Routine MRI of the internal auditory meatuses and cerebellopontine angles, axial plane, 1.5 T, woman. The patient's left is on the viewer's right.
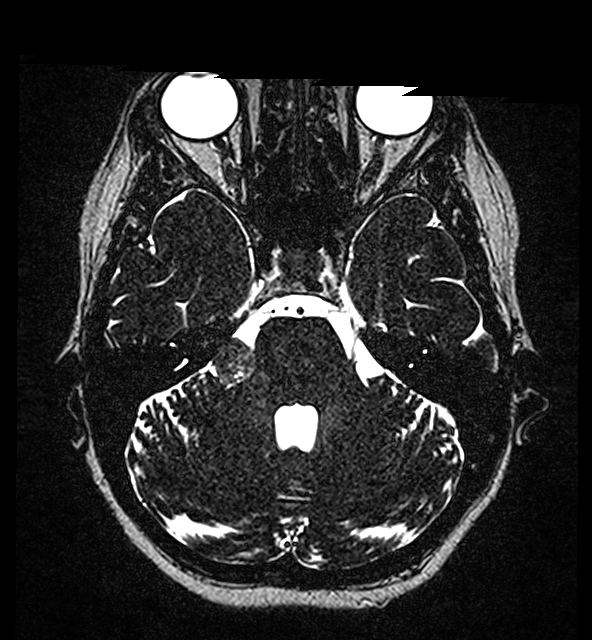
T2-weighted 3D SPACE image, slice 41/72 from the bottom; slice spacing 0.6 mm.
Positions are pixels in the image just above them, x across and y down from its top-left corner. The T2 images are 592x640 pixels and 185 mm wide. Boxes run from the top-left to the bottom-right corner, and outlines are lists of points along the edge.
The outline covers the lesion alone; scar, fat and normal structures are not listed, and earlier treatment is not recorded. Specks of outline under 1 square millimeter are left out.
On the patient's right side there is a vestibular schwannoma: outline (238, 339), (227, 338), (220, 348), (219, 357), (213, 360), (214, 368), (218, 373), (219, 381), (224, 389), (232, 388), (248, 381), (254, 376), (256, 371), (256, 358), (248, 346). It measures 16 x 14 mm on this slice (longest diameter and the width at right angles to it). Compared with the bright fluid it appears gray.
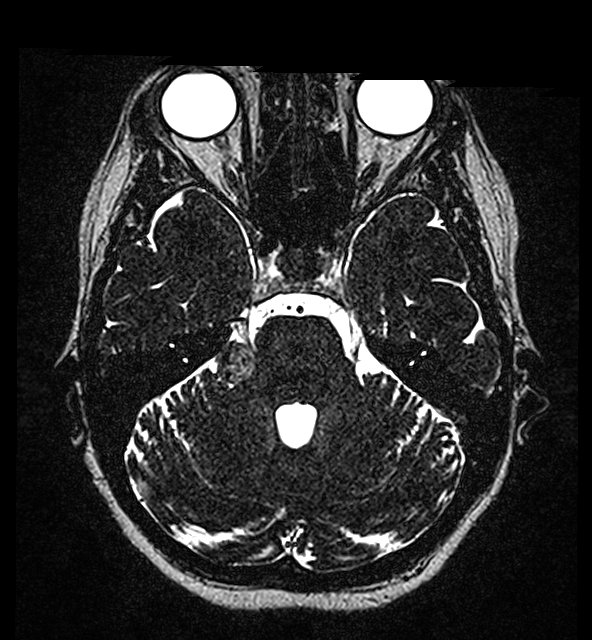
1.2 mm higher: slice 43/72.
Schwannoma, outline (230, 340), (226, 343), (224, 349), (217, 357), (219, 375), (222, 379), (230, 383), (244, 382), (251, 376), (255, 368), (256, 356), (254, 351), (247, 345), (236, 340). It measures 14 x 13 mm on this slice (longest diameter and the width at right angles to it).
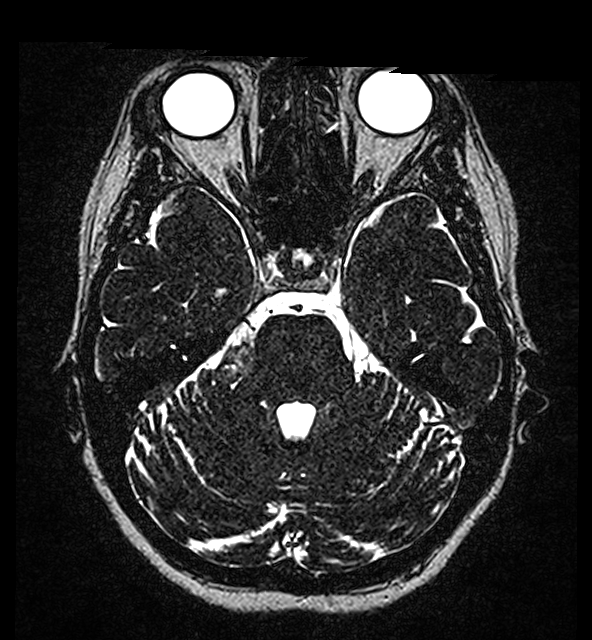
1.2 mm higher: slice 45/72.
Schwannoma, outline (252, 347), (247, 343), (233, 344), (228, 347), (213, 372), (214, 380), (223, 384), (230, 384), (238, 381), (239, 378), (246, 375), (254, 359), (254, 351). It measures 16 x 10 mm on this slice (longest diameter and the width at right angles to it). Compared with the bright fluid it appears gray.
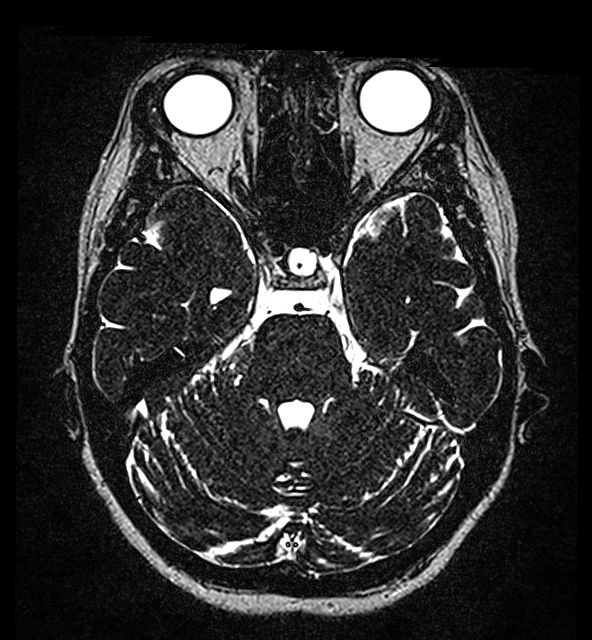
1.2 mm higher: slice 47/72.
Schwannoma, outline (248, 347), (246, 346), (238, 347), (237, 350), (234, 351), (229, 356), (229, 358), (223, 360), (221, 364), (221, 374), (223, 377), (229, 378), (229, 377), (242, 376), (243, 372), (246, 370), (246, 368), (250, 363), (250, 353), (249, 353). It measures 12 x 7.7 mm on this slice (longest diameter and the width at right angles to it). It is darker than the cerebrospinal fluid.
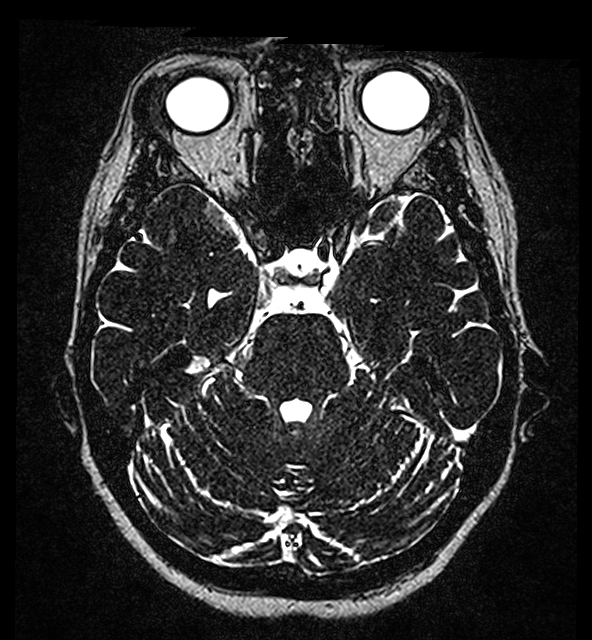
1.2 mm higher: slice 49/72.
Schwannoma, outline (241, 354), (235, 355), (234, 365), (232, 367), (226, 364), (219, 364), (216, 367), (217, 373), (225, 375), (228, 382), (230, 383), (235, 382), (236, 380), (235, 371), (237, 369), (242, 369), (246, 367), (248, 364), (247, 359), (245, 359). It measures 10 x 8.2 mm on this slice (longest diameter and the width at right angles to it). This is the highest slice with a tumor outline.
These levels pass through the upper part of the tumor, which is 13 mm tall in all.